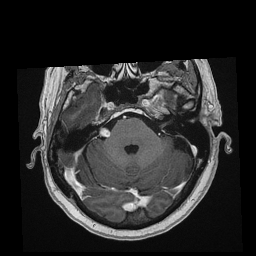
Axial MRI of the internal auditory canals at 1.5 T in a female patient, from routine clinical care. The patient's right is on the left of the image.
Contrast-enhanced T1-weighted image, slice 35/116 from the bottom; slice spacing 1.5 mm.
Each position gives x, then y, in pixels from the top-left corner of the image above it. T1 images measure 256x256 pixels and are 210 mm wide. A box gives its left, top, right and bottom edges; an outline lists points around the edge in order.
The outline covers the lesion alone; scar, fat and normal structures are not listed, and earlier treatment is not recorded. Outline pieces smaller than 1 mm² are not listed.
Right vestibular schwannoma (acoustic neuroma): outline (99, 131), (99, 137), (109, 138), (110, 135), (112, 135), (112, 133), (106, 128), (101, 128). Longest in-plane diameter 11 mm, perpendicular width 8.6 mm. It is bright after contrast.
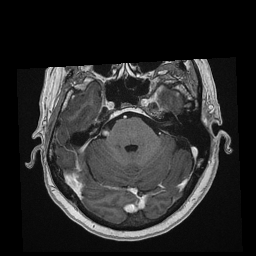
Slice 36 of 116, 1.5 mm higher.
The tumor on this image: outline (102, 131), (103, 136), (109, 136), (109, 134), (110, 134), (109, 131), (106, 131), (106, 130). Longest in-plane diameter 6.9 mm, perpendicular width 6 mm. It enhances and is brighter than brain. The tumor's outline ends on this slice.
These levels pass through the upper part of the tumor, which is 9 mm tall in all.